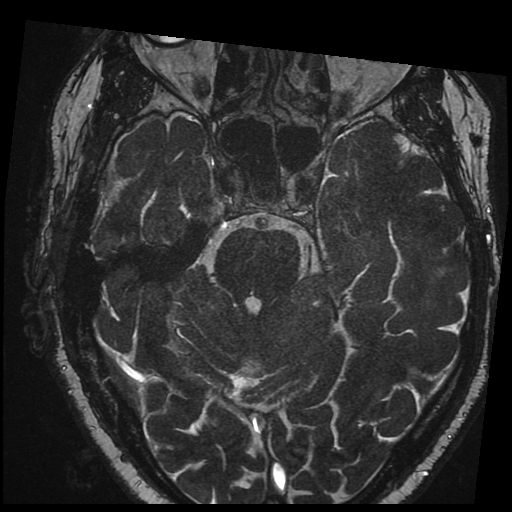
Axial 1.5 T MRI through the temporal bones and posterior fossa of a man; standard radiological display.
High-resolution T2-weighted (FIESTA) image, slice 58/64 from the bottom; slice spacing 0.5 mm.
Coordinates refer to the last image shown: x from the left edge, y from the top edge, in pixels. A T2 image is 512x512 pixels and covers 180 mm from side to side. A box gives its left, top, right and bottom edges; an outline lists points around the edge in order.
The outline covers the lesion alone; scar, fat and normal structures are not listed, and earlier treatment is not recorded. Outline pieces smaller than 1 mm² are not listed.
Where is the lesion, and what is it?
On the patient's left side there is a vestibular schwannoma: box x1=292, y1=274, x2=328, y2=308. It measures 14 x 12 mm on this slice (longest diameter and the width at right angles to it). It is darker than the cerebrospinal fluid.
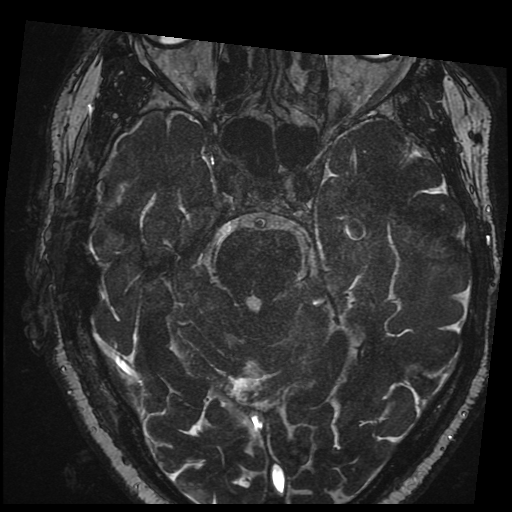
1 mm higher: slice 60/64.
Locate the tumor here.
The tumor on this image: box x1=301, y1=278, x2=324, y2=303. It measures 10 x 8.3 mm on this slice (longest diameter and the width at right angles to it). Compared with the bright fluid it appears gray.
These levels pass through the upper part of a left vestibular schwannoma that spans 26 mm from bottom to top.